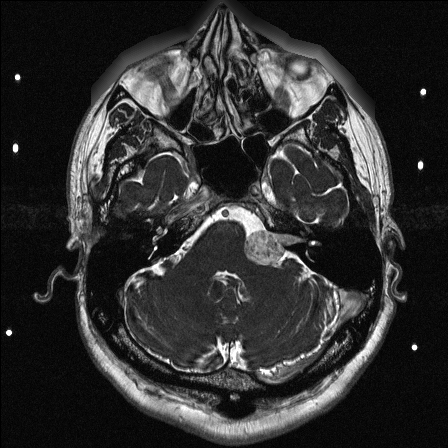
Axial MRI of the head at 1.5 T in a 50-year-old man, acquired for Gamma Knife radiosurgery planning. The patient's right is on the left of the image.
Slice 35 of 80, high-resolution T2-weighted (CISS) (1.5 mm spacing, numbered from below).
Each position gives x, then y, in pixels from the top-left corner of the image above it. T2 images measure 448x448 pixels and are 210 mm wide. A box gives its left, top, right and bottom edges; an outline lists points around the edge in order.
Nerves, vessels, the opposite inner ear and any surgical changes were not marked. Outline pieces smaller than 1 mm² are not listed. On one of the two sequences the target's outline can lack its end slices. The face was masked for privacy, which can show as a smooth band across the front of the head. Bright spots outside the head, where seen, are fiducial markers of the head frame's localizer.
Acoustic neuroma (vestibular schwannoma) on the left, box [244, 231, 301, 265]. Longest in-plane diameter 27 mm, perpendicular width 17 mm. Compared with the bright fluid it appears gray.
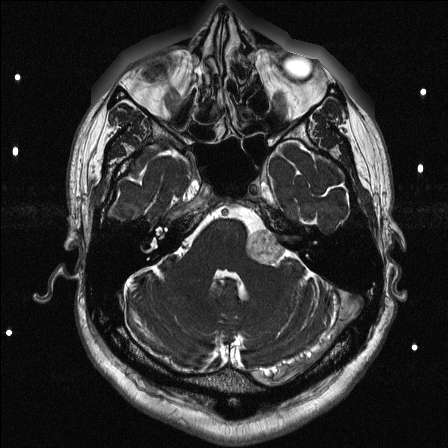
Next slice up, high-resolution T2-weighted (CISS) (36 of 80).
Tumor: box [246, 230, 290, 264]. Longest in-plane diameter 21 mm, perpendicular width 16 mm.
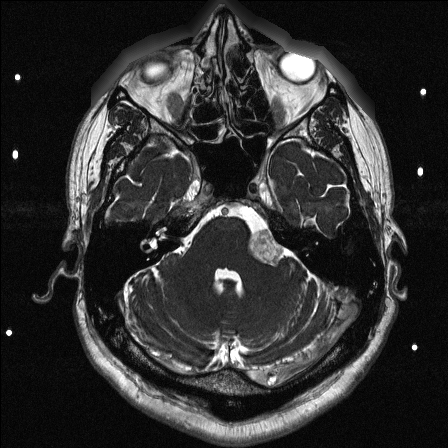
Next slice up, high-resolution T2-weighted (CISS) (37 of 80).
Tumor: box [249, 230, 283, 263]. Longest in-plane diameter 17 mm, perpendicular width 14 mm.
These levels pass through the upper part of a left acoustic neuroma (vestibular schwannoma) that spans 22 mm from bottom to top.